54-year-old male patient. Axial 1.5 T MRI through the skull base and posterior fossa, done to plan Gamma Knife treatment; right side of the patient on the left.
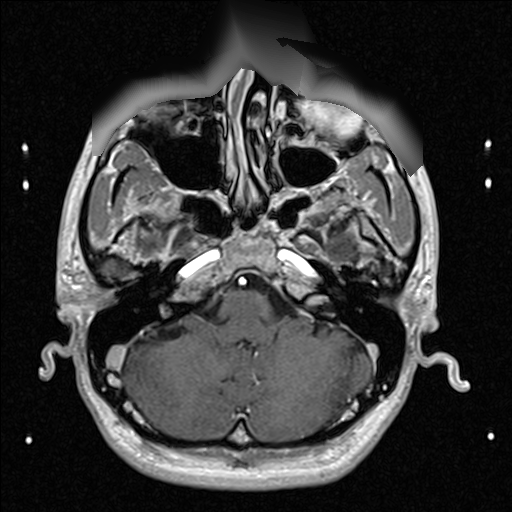
Contrast-enhanced T1-weighted, slice 29 of 120 (counted upward, 1.5 mm apart).
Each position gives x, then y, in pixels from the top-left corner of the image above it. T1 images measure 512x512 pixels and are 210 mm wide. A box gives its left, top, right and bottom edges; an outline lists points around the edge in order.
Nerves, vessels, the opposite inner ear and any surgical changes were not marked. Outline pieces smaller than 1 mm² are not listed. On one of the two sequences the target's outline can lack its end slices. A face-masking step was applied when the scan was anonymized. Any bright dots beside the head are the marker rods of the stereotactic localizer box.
Left acoustic neuroma (vestibular schwannoma): 2 parts, box (x1=308 y1=296 x2=328 y2=305); box (x1=299 y1=310 x2=308 y2=316). It is bright after contrast. This slice clips the lower edge of the tumor.
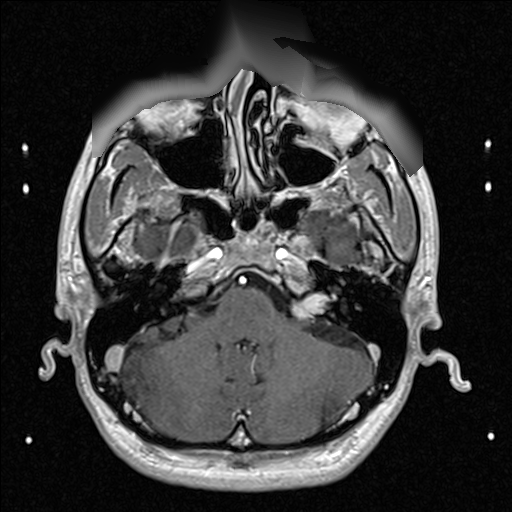
Slice 30 of 120, contrast-enhanced T1-weighted.
Schwannoma, box (x1=292 y1=293 x2=330 y2=319). Longest in-plane diameter 16 mm, perpendicular width 9 mm. The lesion enhances fairly homogeneously.
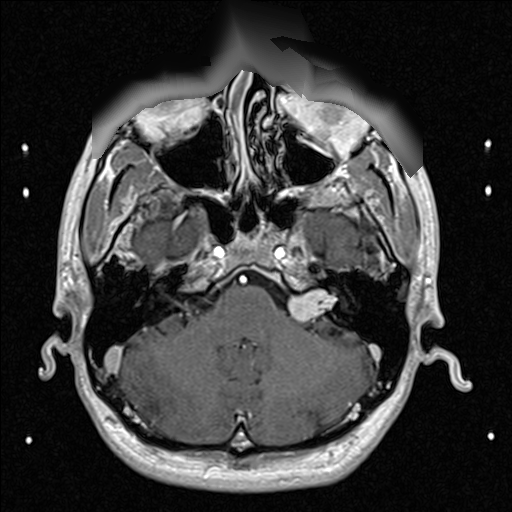
Slice 31 of 120, contrast-enhanced T1-weighted.
Schwannoma, box (x1=288 y1=289 x2=338 y2=322). Longest in-plane diameter 21 mm, perpendicular width 13 mm. It is bright after contrast.
These levels pass through the lower part of a left acoustic neuroma (vestibular schwannoma) that spans 14 mm from bottom to top.